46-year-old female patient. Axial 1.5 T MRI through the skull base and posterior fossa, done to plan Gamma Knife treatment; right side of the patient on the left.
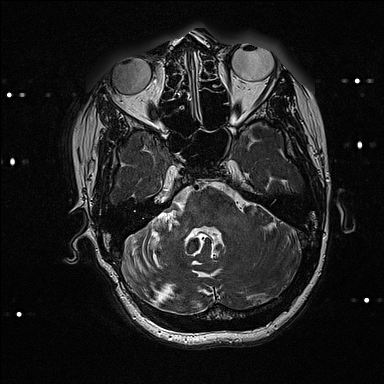
Thin-slice T2-weighted TSE image, slice 27/40 from the bottom; slice spacing 1.5 mm.
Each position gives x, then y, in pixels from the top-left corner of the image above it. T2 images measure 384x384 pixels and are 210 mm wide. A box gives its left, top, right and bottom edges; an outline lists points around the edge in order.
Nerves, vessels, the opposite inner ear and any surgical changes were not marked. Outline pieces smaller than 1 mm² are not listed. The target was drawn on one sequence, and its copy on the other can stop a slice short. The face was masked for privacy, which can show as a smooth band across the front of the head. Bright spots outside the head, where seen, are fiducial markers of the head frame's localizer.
Vestibular schwannoma (acoustic neuroma) on the right, box {"x1": 163, "y1": 203, "x2": 181, "y2": 215}. On this slice it is 10 mm along its longest axis and 6.7 mm across.
This level passes through the upper part of a right vestibular schwannoma (acoustic neuroma) that spans 12 mm from bottom to top.